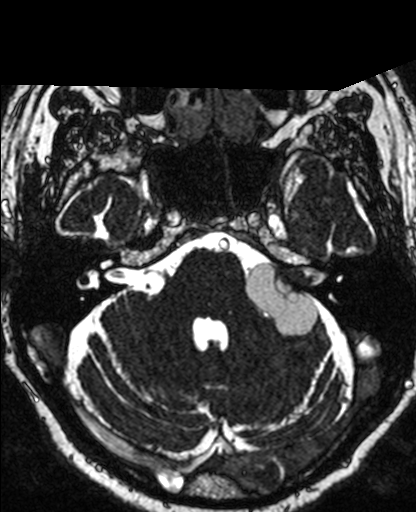
Routine clinical MRI of the inner ear region (axial, 1.5 T), man; right side of the patient on the left.
Thin-slice T2-weighted CISS, slice 39 of 64 (counted upward, 0.7 mm apart).
Findings:
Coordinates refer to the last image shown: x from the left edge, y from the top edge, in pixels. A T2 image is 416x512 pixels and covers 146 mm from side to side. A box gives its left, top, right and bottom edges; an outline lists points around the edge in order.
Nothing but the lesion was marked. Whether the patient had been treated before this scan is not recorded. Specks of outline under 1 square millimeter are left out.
There is a left-sided vestibular schwannoma, outline (256,266), (247,278), (247,291), (256,309), (269,316), (279,334), (285,337), (307,335), (318,319), (318,311), (310,297), (294,290), (293,286), (311,287), (317,279), (316,272), (312,269), (285,268), (279,265). Longest in-plane diameter 30 mm, perpendicular width 25 mm. It is darker than the cerebrospinal fluid.
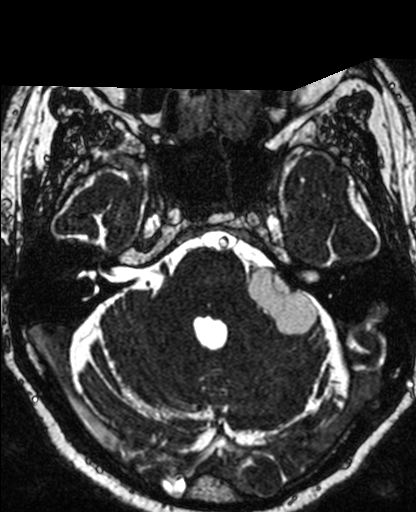
Slice 41 of 64.
Schwannoma, outline (253,268), (246,276), (246,289), (274,330), (289,338), (308,334), (315,326), (318,317), (312,298), (292,288), (276,270). Longest in-plane diameter 30 mm, perpendicular width 17 mm.
Impression:
These levels pass through the upper part of a left vestibular schwannoma that spans 22 mm from bottom to top.